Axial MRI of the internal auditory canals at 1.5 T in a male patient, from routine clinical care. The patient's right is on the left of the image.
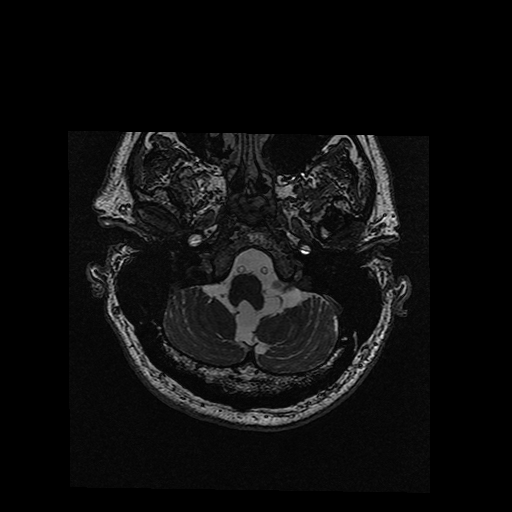
FIESTA image, slice 29/144 from the bottom; slice spacing 0.4 mm.
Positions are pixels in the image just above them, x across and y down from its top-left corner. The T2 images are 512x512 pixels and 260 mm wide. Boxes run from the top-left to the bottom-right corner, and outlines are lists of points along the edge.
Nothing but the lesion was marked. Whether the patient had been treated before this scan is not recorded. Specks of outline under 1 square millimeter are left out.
There is a left-sided vestibular schwannoma, outline [274, 281], [273, 288], [282, 289], [283, 293], [289, 293], [291, 291], [291, 285], [282, 284], [279, 281]. On this slice it is 9.9 mm along its longest axis and 5.8 mm across. Its signal is lower than that of CSF on this sequence. This slice clips the lower edge of the tumor.
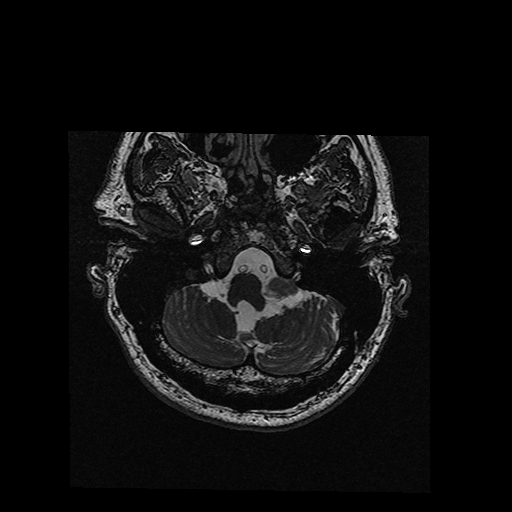
Slice 32 of 144.
Tumor: outline [268, 283], [268, 288], [271, 289], [271, 291], [275, 292], [275, 294], [277, 294], [279, 298], [285, 298], [289, 295], [295, 295], [297, 293], [296, 279], [287, 279], [287, 278], [274, 277]. On this slice it is 16 mm along its longest axis and 12 mm across. Its signal is lower than that of CSF on this sequence.
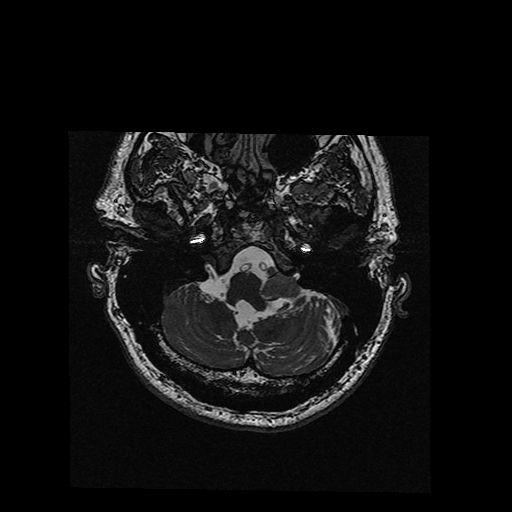
Slice 35 of 144.
Tumor: outline [267, 268], [269, 277], [267, 278], [267, 282], [263, 287], [263, 296], [294, 297], [300, 294], [301, 288], [297, 285], [296, 278], [294, 278], [293, 276], [280, 274], [280, 272], [275, 267]. On this slice it is 21 mm along its longest axis and 18 mm across.
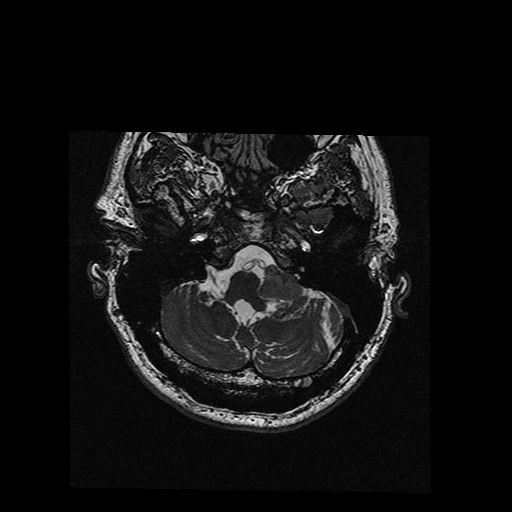
Slice 38 of 144.
Tumor: outline [267, 266], [265, 268], [265, 278], [263, 279], [263, 283], [260, 288], [260, 297], [263, 300], [275, 303], [286, 303], [297, 299], [301, 295], [302, 289], [295, 276], [286, 274], [276, 266]. On this slice it is 23 mm along its longest axis and 19 mm across.
These levels pass through the lower part of the tumor, which is 32 mm tall in all.